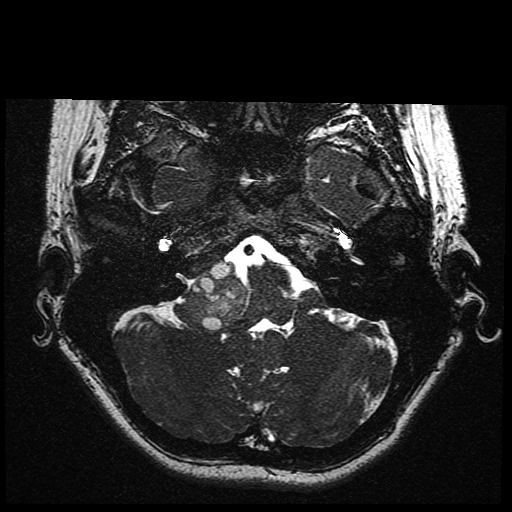
Routine MRI of the internal auditory meatuses and cerebellopontine angles, axial plane, 1.5 T, woman. The patient's left is on the viewer's right.
Slice 34 of 96, heavily T2-weighted 3D FIESTA (0.4 mm spacing, numbered from below).
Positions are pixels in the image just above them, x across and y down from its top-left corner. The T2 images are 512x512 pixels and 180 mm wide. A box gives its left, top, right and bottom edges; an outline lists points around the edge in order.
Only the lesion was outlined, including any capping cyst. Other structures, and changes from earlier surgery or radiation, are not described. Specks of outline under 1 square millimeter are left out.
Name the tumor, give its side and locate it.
Right vestibular schwannoma (acoustic neuroma): box x1=174, y1=263, x2=247, y2=334. Longest in-plane diameter 27 mm, perpendicular width 23 mm. Compared with the bright fluid it appears gray.
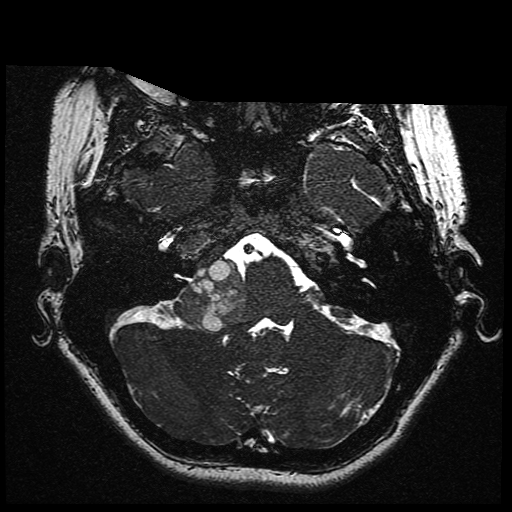
1.2 mm higher: slice 37/96.
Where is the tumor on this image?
The tumor on this image: box x1=174, y1=259, x2=247, y2=331. Longest in-plane diameter 28 mm, perpendicular width 24 mm.
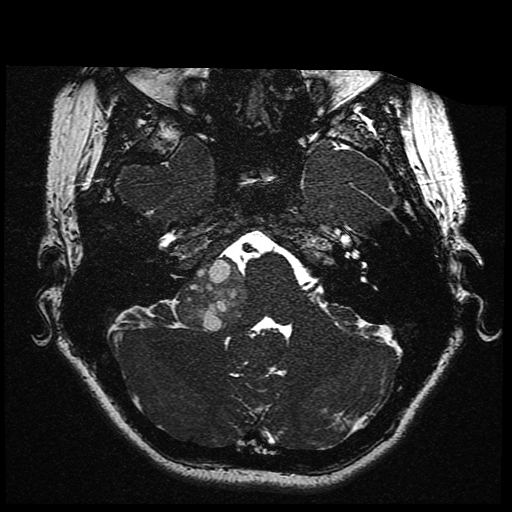
1.2 mm higher: slice 40/96.
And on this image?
The tumor on this image: box x1=176, y1=257, x2=248, y2=331. Longest in-plane diameter 29 mm, perpendicular width 24 mm.
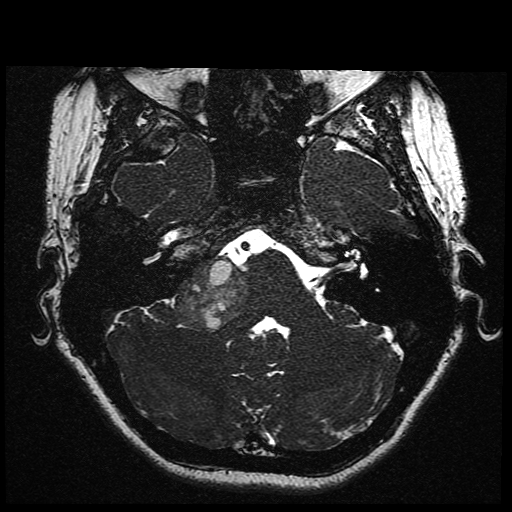
1.2 mm higher: slice 43/96.
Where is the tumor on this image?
The tumor on this image: box x1=174, y1=257, x2=249, y2=329. Longest in-plane diameter 30 mm, perpendicular width 24 mm.
These levels pass through the middle part of a right vestibular schwannoma (acoustic neuroma) that spans 33 mm from bottom to top.